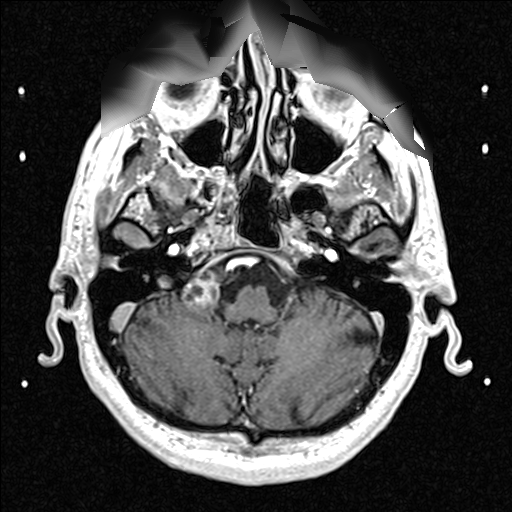
MRI through the posterior fossa, axial plane, 1.5 T. 70-year-old male patient; planning study for stereotactic radiosurgery. Anterior is up and the patient's left is on the viewer's right.
Contrast-enhanced T1-weighted, slice 29 of 120 (counted upward, 1.5 mm apart).
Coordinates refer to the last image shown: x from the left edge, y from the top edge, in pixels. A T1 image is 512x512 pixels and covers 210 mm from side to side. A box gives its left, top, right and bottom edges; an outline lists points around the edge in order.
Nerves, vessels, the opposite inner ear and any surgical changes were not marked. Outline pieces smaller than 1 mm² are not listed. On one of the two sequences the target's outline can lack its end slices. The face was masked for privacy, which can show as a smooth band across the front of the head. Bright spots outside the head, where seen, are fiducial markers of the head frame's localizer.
There is a right-sided vestibular schwannoma, box {"x1": 181, "y1": 265, "x2": 224, "y2": 316}. Longest in-plane diameter 22 mm, perpendicular width 17 mm. A large part of the lesion stays dark after contrast.
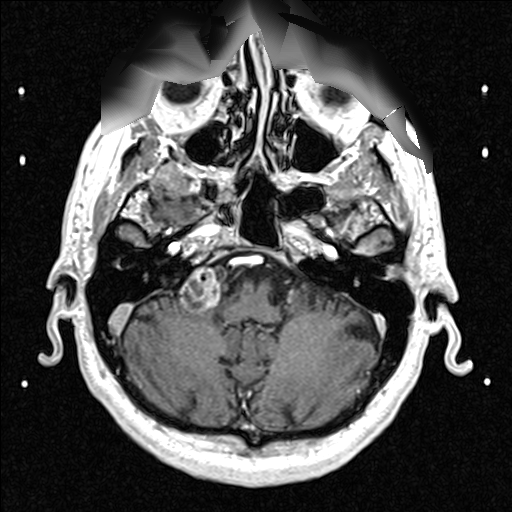
Slice 30 of 120, contrast-enhanced T1-weighted.
Tumor: box {"x1": 179, "y1": 265, "x2": 227, "y2": 315}. Longest in-plane diameter 23 mm, perpendicular width 17 mm. A large part of the lesion stays dark after contrast.
These levels pass through the lower part of the tumor, which is 28 mm tall in all.